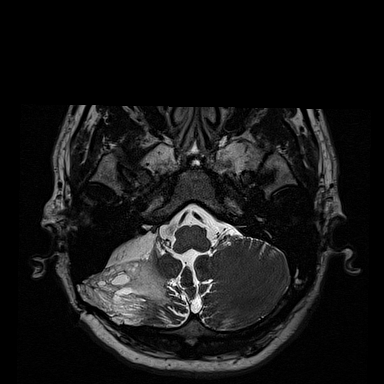
Axial MRI of the internal auditory canals at 3 T in a male patient, from routine clinical care. The patient's right is on the left of the image.
Slice 15 of 60, T2-weighted 3D SPACE (0.5 mm spacing, numbered from below).
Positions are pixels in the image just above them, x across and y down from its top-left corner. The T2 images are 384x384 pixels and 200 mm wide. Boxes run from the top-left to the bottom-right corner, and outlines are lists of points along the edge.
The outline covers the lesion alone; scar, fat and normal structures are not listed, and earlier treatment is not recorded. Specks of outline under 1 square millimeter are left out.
Vestibular schwannoma on the right, box (x1=164 y1=221 x2=170 y2=225). On this slice it is 3.2 mm along its longest axis and 2.1 mm across. This slice clips the lower edge of the tumor.
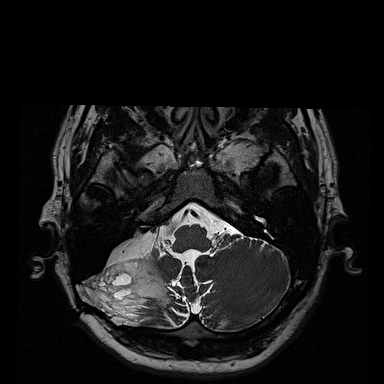
Slice 17 of 60.
Tumor: box (x1=161 y1=218 x2=171 y2=226). On this slice it is 6.6 mm along its longest axis and 3.1 mm across.
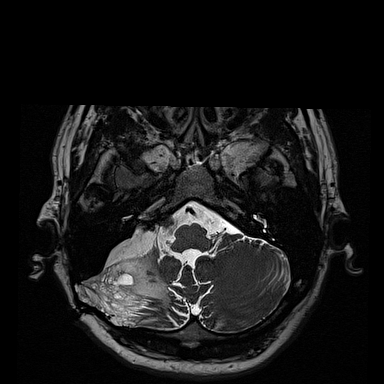
Slice 19 of 60.
Tumor: outline (175,218), (173,215), (171,215), (166,220), (164,220), (162,222), (159,222), (158,225), (162,225), (163,229), (167,229), (169,226), (174,225). On this slice it is 9.5 mm along its longest axis and 5.9 mm across. Compared with the bright fluid it appears gray.
These levels pass through the lower part of a right vestibular schwannoma that spans 14 mm from bottom to top.